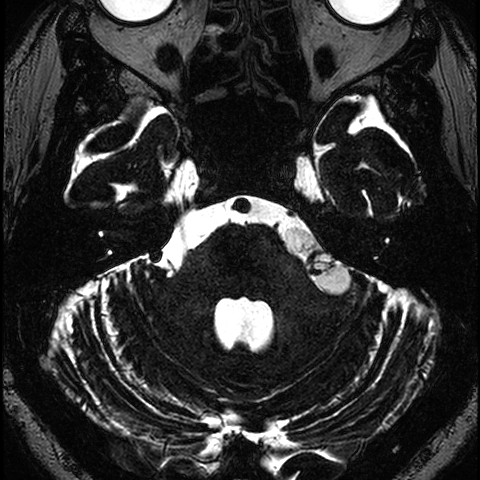
Routine MRI of the internal auditory meatuses and cerebellopontine angles, axial plane, 3 T, male patient. The patient's left is on the viewer's right.
Slice 25 of 40, heavily T2-weighted (0.5 mm spacing, numbered from below).
Findings:
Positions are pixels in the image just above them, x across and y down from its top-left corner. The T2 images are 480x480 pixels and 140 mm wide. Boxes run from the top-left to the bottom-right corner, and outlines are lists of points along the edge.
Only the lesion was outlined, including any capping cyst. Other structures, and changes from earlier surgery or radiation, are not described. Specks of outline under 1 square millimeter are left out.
Vestibular schwannoma on the left, outline (288 228), (285 234), (286 249), (289 253), (303 252), (306 254), (307 258), (304 261), (306 271), (314 284), (325 295), (341 296), (350 287), (350 274), (345 265), (325 252), (321 244), (308 231), (299 227). Longest in-plane diameter 25 mm, perpendicular width 10 mm. It is darker than the cerebrospinal fluid.
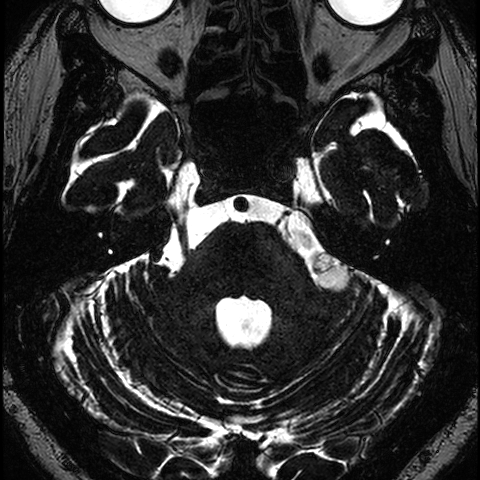
Slice 27 of 40.
The tumor on this image: 2 parts, outline (316 254), (313 272), (317 277), (318 287), (327 292), (342 292), (350 282), (351 270), (345 263), (331 254); outline (294 229), (293 231), (294 237), (291 242), (292 248), (296 249), (300 247), (309 249), (312 245), (314 245), (315 241), (309 236), (309 234), (301 231), (298 228).
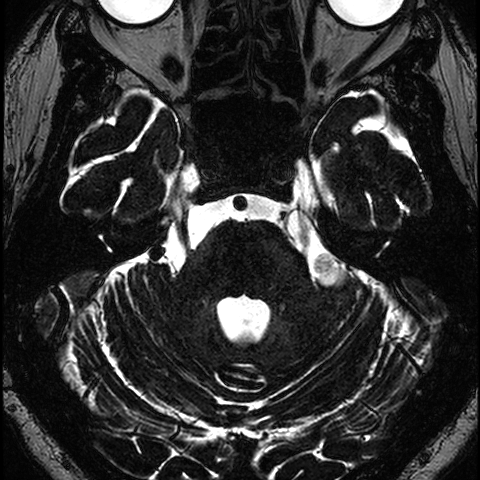
Slice 29 of 40.
The tumor on this image: outline (322 254), (315 259), (313 266), (314 274), (316 276), (316 280), (319 281), (324 288), (332 287), (336 285), (337 280), (341 275), (341 265), (339 264), (338 260), (336 260), (333 257), (332 254). Longest in-plane diameter 10 mm, perpendicular width 8.5 mm.
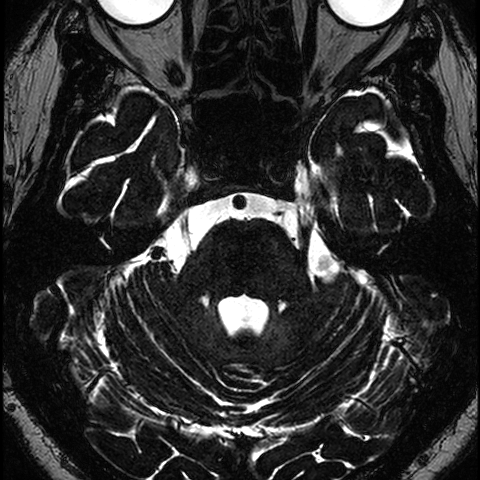
Slice 31 of 40.
The tumor on this image: box {"x1": 315, "y1": 254, "x2": 332, "y2": 271}. Longest in-plane diameter 5.6 mm, perpendicular width 5 mm.
IMPRESSION:
These levels pass through the upper part of the tumor, which is 13 mm tall in all.